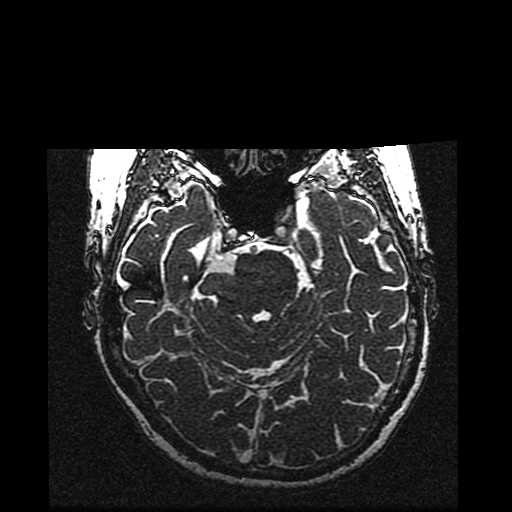
Routine MRI of the internal auditory meatuses and cerebellopontine angles, axial plane, 1.5 T, woman. The patient's left is on the viewer's right. The plane is angled, so extents across slices are measured along the stack.
Heavily T2-weighted 3D FIESTA, slice 86 of 116 (counted upward, 0.4 mm apart).
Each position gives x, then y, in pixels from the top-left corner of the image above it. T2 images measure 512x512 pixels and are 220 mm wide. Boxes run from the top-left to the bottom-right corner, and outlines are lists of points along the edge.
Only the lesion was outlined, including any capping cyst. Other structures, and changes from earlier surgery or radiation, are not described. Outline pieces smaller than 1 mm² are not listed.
There is a right-sided vestibular schwannoma, box x1=198, y1=252, x2=236, y2=295. On this slice it is 21 mm along its longest axis and 14 mm across.
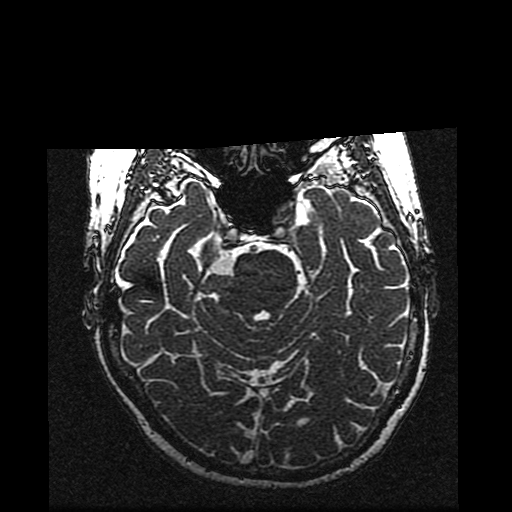
Slice 89 of 116, 1.2 mm higher.
The tumor on this image: box x1=201, y1=255, x2=237, y2=295. On this slice it is 21 mm along its longest axis and 13 mm across.
These levels pass through the upper part of a right vestibular schwannoma that spans 22 mm from bottom to top.